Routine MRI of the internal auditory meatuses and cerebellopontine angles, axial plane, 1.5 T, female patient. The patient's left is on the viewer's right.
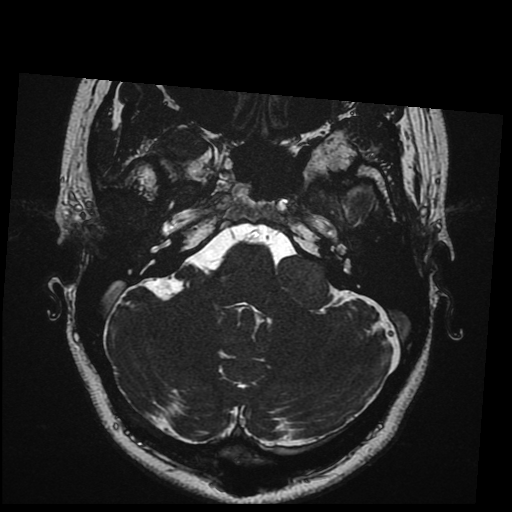
FIESTA, slice 31 of 68 (counted upward, 0.5 mm apart).
FINDINGS:
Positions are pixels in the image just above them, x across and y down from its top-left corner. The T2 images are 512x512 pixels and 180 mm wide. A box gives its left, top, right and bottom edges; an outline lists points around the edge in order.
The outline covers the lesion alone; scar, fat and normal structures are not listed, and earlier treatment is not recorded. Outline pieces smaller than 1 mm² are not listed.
Left acoustic neuroma (vestibular schwannoma): box left=277, top=255, right=329, bottom=308. Longest in-plane diameter 22 mm, perpendicular width 17 mm. Compared with the bright fluid it appears gray.
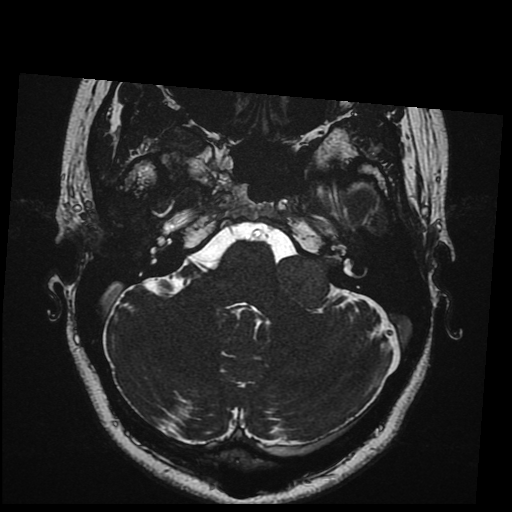
Slice 33 of 68, 1 mm higher.
Schwannoma, box left=276, top=255, right=341, bottom=308. Longest in-plane diameter 24 mm, perpendicular width 21 mm.
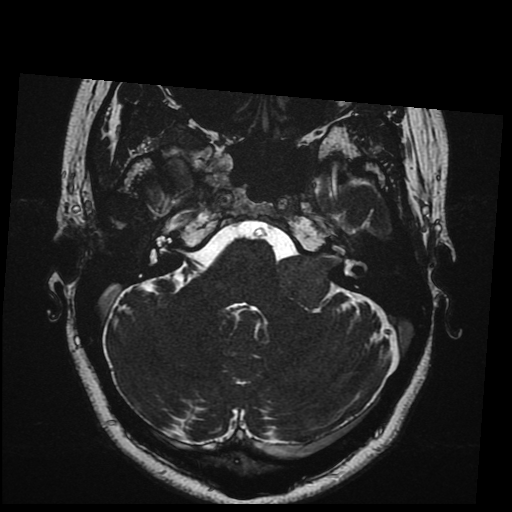
Slice 35 of 68, 1 mm higher.
Schwannoma, box left=276, top=253, right=341, bottom=309. Longest in-plane diameter 24 mm, perpendicular width 20 mm. Its signal is lower than that of CSF on this sequence.
Summary:
These levels pass through the middle part of a left acoustic neuroma (vestibular schwannoma) that spans 20 mm from bottom to top.